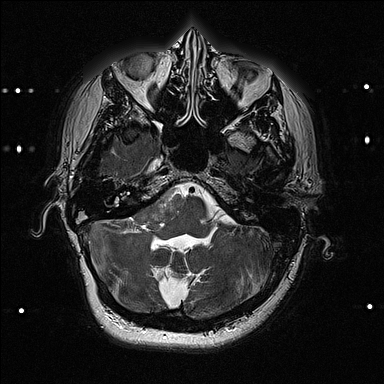
MRI through the posterior fossa, axial plane, 1.5 T. 42-year-old woman; planning study for stereotactic radiosurgery. Anterior is up and the patient's left is on the viewer's right.
Thin-slice T2-weighted TSE image, slice 20/40 from the bottom; slice spacing 1.5 mm.
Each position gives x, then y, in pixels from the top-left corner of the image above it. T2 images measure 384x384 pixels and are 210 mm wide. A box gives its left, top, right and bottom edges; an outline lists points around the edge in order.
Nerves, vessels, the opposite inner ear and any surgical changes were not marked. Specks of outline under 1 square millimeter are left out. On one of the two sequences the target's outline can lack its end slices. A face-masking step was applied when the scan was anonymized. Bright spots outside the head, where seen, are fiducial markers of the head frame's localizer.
Right acoustic neuroma (vestibular schwannoma): box (x1=134 y1=188 x2=183 y2=228). It measures 29 x 18 mm on this slice (longest diameter and the width at right angles to it). Its signal is lower than that of CSF on this sequence.
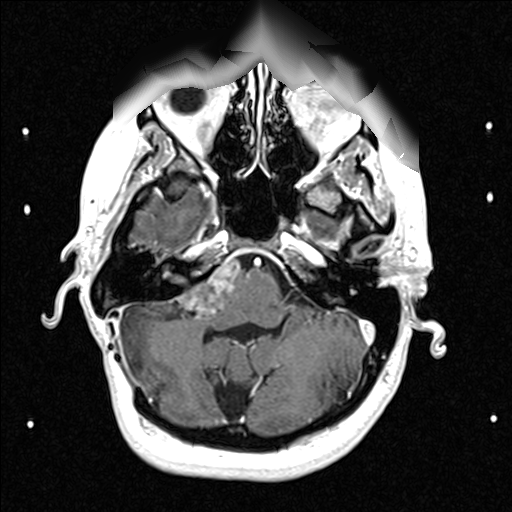
The matching post-gadolinium T1-weighted slice (37 of 120).
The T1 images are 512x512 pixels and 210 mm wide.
Schwannoma, 2 parts, box (x1=179 y1=259 x2=245 y2=315); box (x1=170 y1=274 x2=186 y2=284). Enhancement is heterogeneous, with some poorly enhancing parts.
This level passes through the lower part of the tumor, which is 26 mm tall in all.